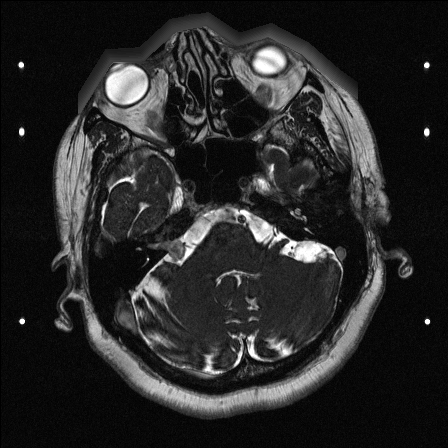
Axial MRI of the head at 1.5 T in a 69-year-old woman, acquired for Gamma Knife radiosurgery planning. The patient's right is on the left of the image.
Heavily T2-weighted 3D CISS, slice 31 of 80 (counted upward, 1.5 mm apart).
FINDINGS:
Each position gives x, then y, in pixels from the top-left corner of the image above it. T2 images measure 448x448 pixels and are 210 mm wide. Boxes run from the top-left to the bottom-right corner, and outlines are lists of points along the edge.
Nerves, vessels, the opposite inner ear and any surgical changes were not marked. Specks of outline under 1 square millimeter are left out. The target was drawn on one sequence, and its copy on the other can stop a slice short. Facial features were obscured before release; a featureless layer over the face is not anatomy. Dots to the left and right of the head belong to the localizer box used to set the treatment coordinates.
Acoustic neuroma (vestibular schwannoma) on the right, box {"left": 160, "top": 240, "right": 185, "bottom": 260}. On this slice it is 12 mm along its longest axis and 8.6 mm across. Compared with the bright fluid it appears gray.
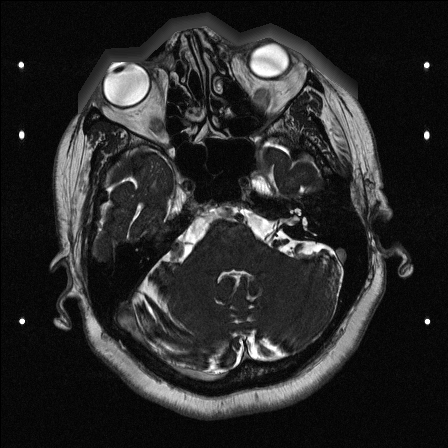
Next slice up, heavily T2-weighted 3D CISS (32 of 80).
Tumor: box {"left": 167, "top": 241, "right": 184, "bottom": 261}. On this slice it is 9.4 mm along its longest axis and 7.9 mm across.
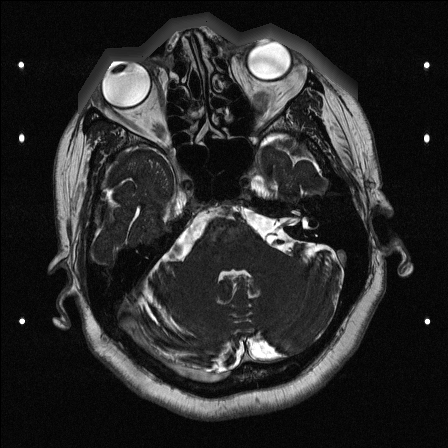
Next slice up, heavily T2-weighted 3D CISS (33 of 80).
Tumor: box {"left": 168, "top": 244, "right": 181, "bottom": 259}. On this slice it is 8 mm along its longest axis and 5.7 mm across.
Summary:
These levels pass through the upper part of a right acoustic neuroma (vestibular schwannoma) that spans 10 mm from bottom to top.